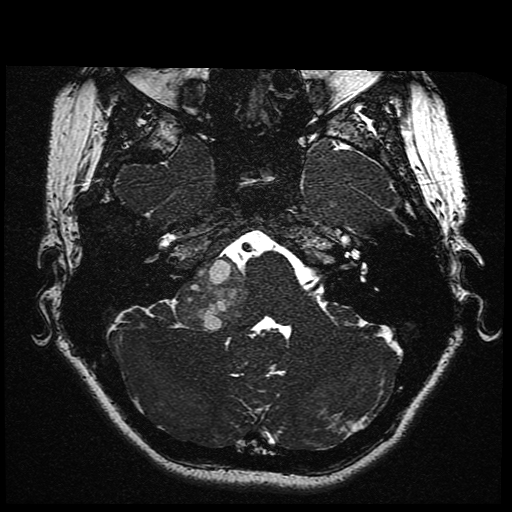
Axial MRI of the internal auditory canals at 1.5 T in a female patient, from routine clinical care. The patient's right is on the left of the image.
Slice 41 of 96, high-resolution T2-weighted (FIESTA) (0.4 mm spacing, numbered from below).
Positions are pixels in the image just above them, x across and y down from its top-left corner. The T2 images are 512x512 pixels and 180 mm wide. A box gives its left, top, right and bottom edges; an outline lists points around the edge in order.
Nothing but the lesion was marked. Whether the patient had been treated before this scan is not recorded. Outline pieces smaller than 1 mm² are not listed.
There is a right-sided acoustic neuroma (vestibular schwannoma), box [176, 257, 247, 329]. Longest in-plane diameter 29 mm, perpendicular width 23 mm. It is darker than the cerebrospinal fluid.
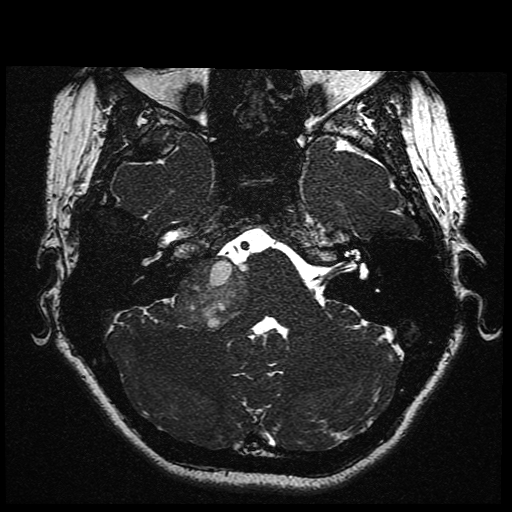
Slice 44 of 96.
The tumor on this image: box [175, 256, 249, 330]. Longest in-plane diameter 29 mm, perpendicular width 24 mm. Its signal is lower than that of CSF on this sequence.
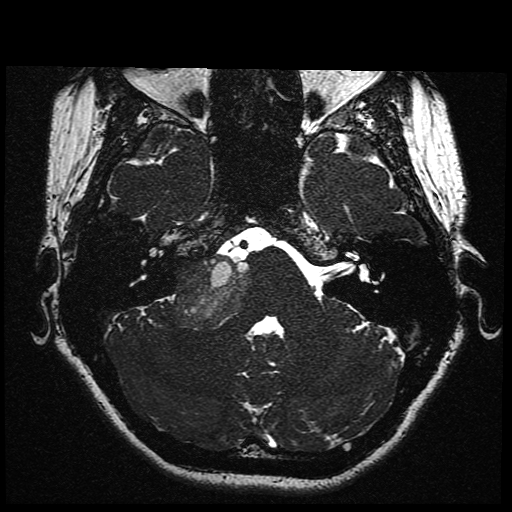
Slice 47 of 96.
The tumor on this image: box [174, 255, 254, 330]. Longest in-plane diameter 33 mm, perpendicular width 28 mm. It is darker than the cerebrospinal fluid.
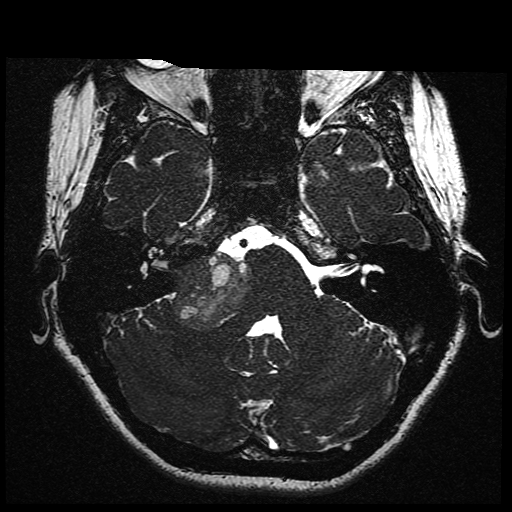
Slice 50 of 96.
The tumor on this image: box [168, 252, 250, 332]. Longest in-plane diameter 33 mm, perpendicular width 30 mm. Its signal is lower than that of CSF on this sequence.
These levels pass through the middle part of a right acoustic neuroma (vestibular schwannoma) that spans 33 mm from bottom to top.